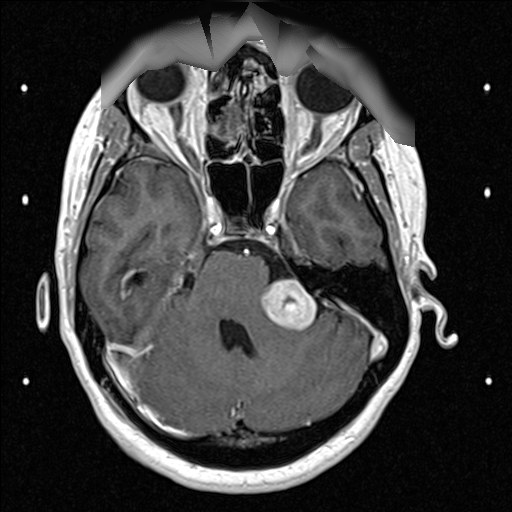
48-year-old female patient. Axial 1.5 T MRI through the skull base and posterior fossa, done to plan Gamma Knife treatment; right side of the patient on the left.
T1-weighted with contrast image, slice 46/120 from the bottom; slice spacing 1.5 mm.
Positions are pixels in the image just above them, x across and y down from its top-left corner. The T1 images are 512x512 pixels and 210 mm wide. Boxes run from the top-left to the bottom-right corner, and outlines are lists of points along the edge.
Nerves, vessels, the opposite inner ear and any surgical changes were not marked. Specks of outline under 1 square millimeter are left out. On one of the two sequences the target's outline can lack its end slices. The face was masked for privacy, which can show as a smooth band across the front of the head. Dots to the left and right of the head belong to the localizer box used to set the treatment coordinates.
Acoustic neuroma (vestibular schwannoma) on the left, box x1=263, y1=280, x2=316, y2=330. Longest in-plane diameter 23 mm, perpendicular width 19 mm. It enhances and is brighter than brain.
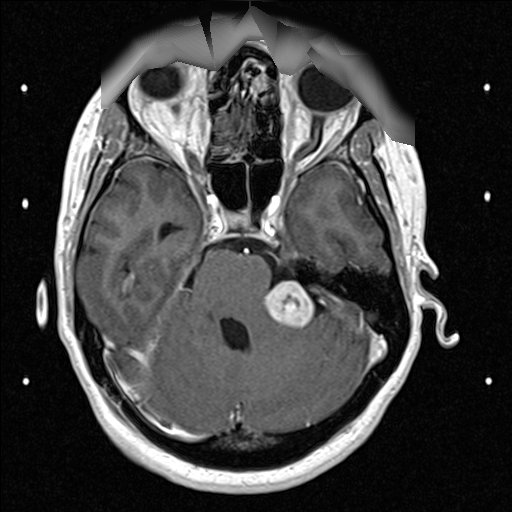
Slice 47 of 120, T1-weighted with contrast.
Schwannoma, box x1=265, y1=281, x2=314, y2=328. Longest in-plane diameter 21 mm, perpendicular width 18 mm.
These levels pass through the upper part of a left acoustic neuroma (vestibular schwannoma) that spans 26 mm from bottom to top.